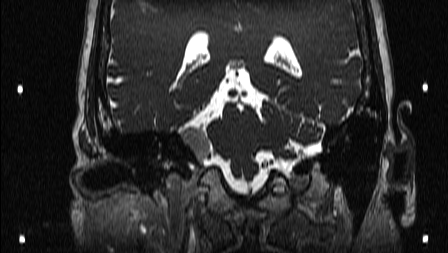
62-year-old female patient. Coronal views rebuilt from the axial 3D planning MRI (1.5 T), patient's right on the left.
Coronal view 1/3 (anterior first), thin-slice T2-weighted CISS.
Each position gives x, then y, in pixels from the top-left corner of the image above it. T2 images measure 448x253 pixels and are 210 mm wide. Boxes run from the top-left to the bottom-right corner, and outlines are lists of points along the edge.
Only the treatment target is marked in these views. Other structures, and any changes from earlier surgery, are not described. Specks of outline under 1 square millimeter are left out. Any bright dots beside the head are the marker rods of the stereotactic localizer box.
Right vestibular schwannoma: box left=182, top=127, right=209, bottom=162. Transverse 13 mm, craniocaudal 16 mm in this plane. It is darker than the cerebrospinal fluid.
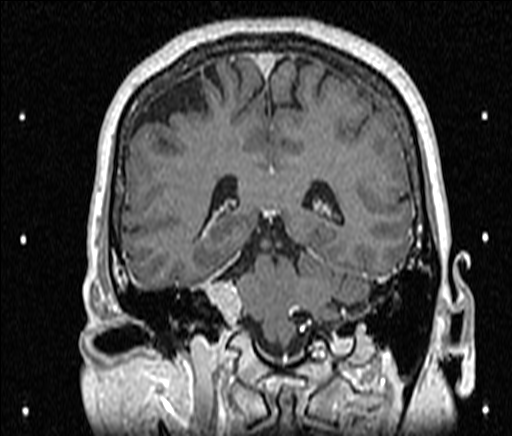
The same plane, contrast-enhanced T1-weighted 3D gradient-echo.
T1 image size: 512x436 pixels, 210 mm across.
Schwannoma, box left=208, top=283, right=239, bottom=323. Transverse 13 mm, craniocaudal 16 mm in this plane. It enhances strongly and fairly evenly.
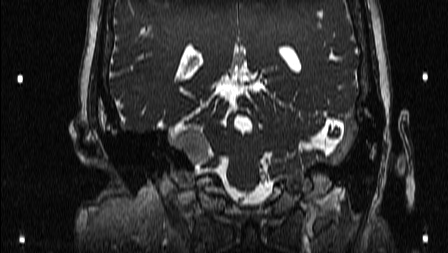
Coronal view 2/3 (anterior first), thin-slice T2-weighted CISS.
Schwannoma, box left=175, top=125, right=209, bottom=166. Transverse 16 mm, craniocaudal 19 mm in this plane.
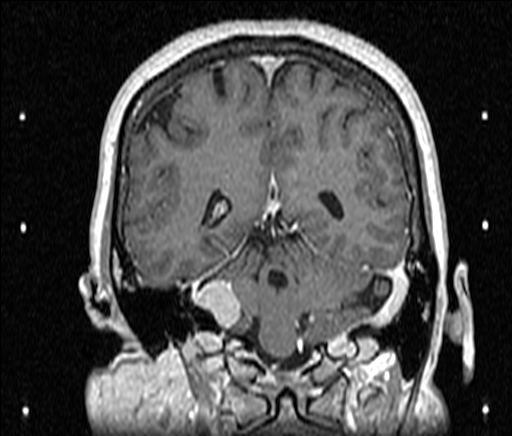
The same plane, contrast-enhanced T1-weighted 3D gradient-echo.
Schwannoma, box left=200, top=280, right=239, bottom=327. Transverse 16 mm, craniocaudal 19 mm in this plane.
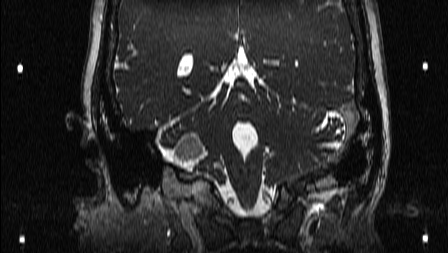
Coronal view 3/3 (anterior first), thin-slice T2-weighted CISS.
Schwannoma, box left=175, top=137, right=203, bottom=160. Transverse 13 mm, craniocaudal 11 mm in this plane.
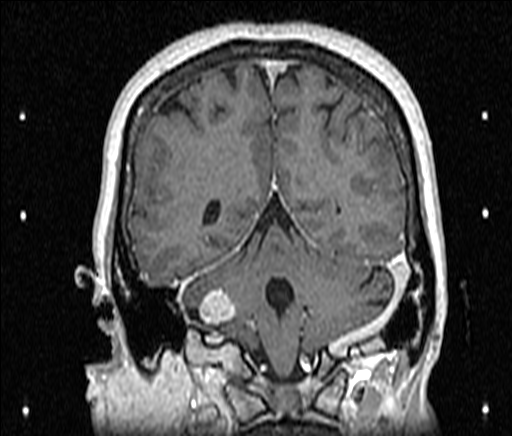
The same plane, contrast-enhanced T1-weighted 3D gradient-echo.
Schwannoma, box left=200, top=294, right=232, bottom=321. Transverse 13 mm, craniocaudal 11 mm in this plane. The lesion enhances fairly homogeneously.
Overall extent on T1: 16 mm transverse, 20 mm anteroposterior, 21 mm craniocaudal. Volume 2.4 cm³.